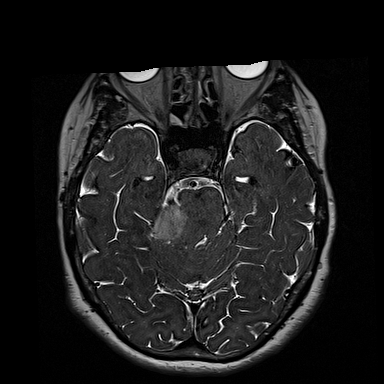
Routine clinical MRI of the inner ear region (axial, 3 T), woman; right side of the patient on the left.
Slice 69 of 88, high-resolution T2-weighted (SPACE) (0.5 mm spacing, numbered from below).
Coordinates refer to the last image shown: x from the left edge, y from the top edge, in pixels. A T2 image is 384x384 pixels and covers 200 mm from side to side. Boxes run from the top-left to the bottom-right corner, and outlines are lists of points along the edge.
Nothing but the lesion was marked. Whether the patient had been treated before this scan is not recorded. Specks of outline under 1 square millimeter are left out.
On the patient's right side there is a vestibular schwannoma (acoustic neuroma): outline (x=180, y=206), (x=170, y=205), (x=160, y=211), (x=156, y=221), (x=156, y=227), (x=153, y=232), (x=155, y=238), (x=159, y=240), (x=172, y=240), (x=183, y=234), (x=186, y=228), (x=187, y=214), (x=181, y=209). Longest in-plane diameter 21 mm, perpendicular width 17 mm. It is darker than the cerebrospinal fluid.
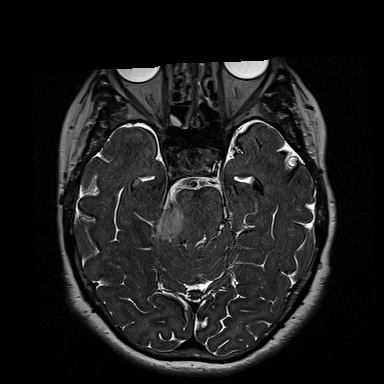
Slice 71 of 88.
Tumor: outline (x=180, y=204), (x=178, y=203), (x=174, y=204), (x=173, y=209), (x=169, y=209), (x=169, y=208), (x=165, y=209), (x=164, y=214), (x=162, y=215), (x=157, y=227), (x=159, y=236), (x=172, y=238), (x=180, y=234), (x=183, y=228), (x=183, y=211), (x=181, y=209). Longest in-plane diameter 20 mm, perpendicular width 14 mm.
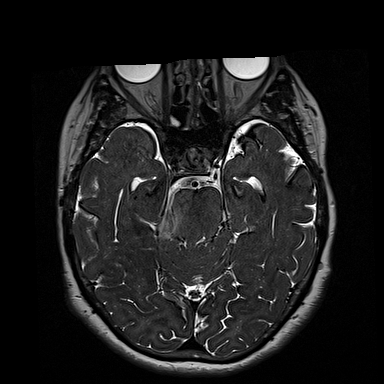
Slice 73 of 88.
Tumor: outline (x=169, y=208), (x=165, y=209), (x=164, y=217), (x=162, y=219), (x=162, y=223), (x=160, y=223), (x=158, y=226), (x=158, y=236), (x=161, y=239), (x=171, y=237), (x=172, y=232), (x=175, y=228), (x=174, y=215), (x=173, y=215), (x=171, y=209), (x=169, y=209). Longest in-plane diameter 17 mm, perpendicular width 8.8 mm. Compared with the bright fluid it appears gray.
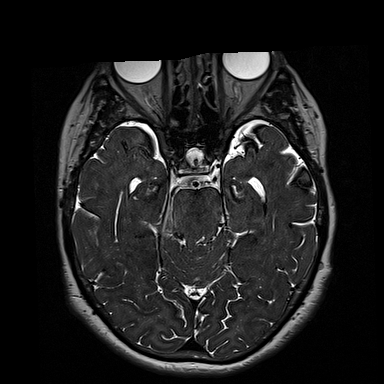
Slice 75 of 88.
Tumor: outline (x=171, y=212), (x=168, y=215), (x=167, y=226), (x=165, y=227), (x=165, y=231), (x=167, y=233), (x=171, y=233), (x=173, y=231), (x=172, y=221), (x=171, y=221), (x=171, y=216), (x=172, y=216). Longest in-plane diameter 11 mm, perpendicular width 4.4 mm.
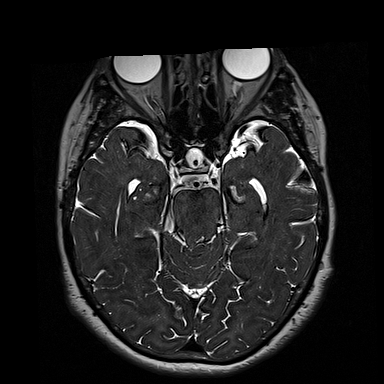
Slice 77 of 88.
Tumor: box x1=168, y1=219, x2=172, y2=229. Longest in-plane diameter 5.2 mm, perpendicular width 2 mm. This slice clips the upper edge of the tumor.
These levels pass through the upper part of a right vestibular schwannoma (acoustic neuroma) that spans 34 mm from bottom to top.